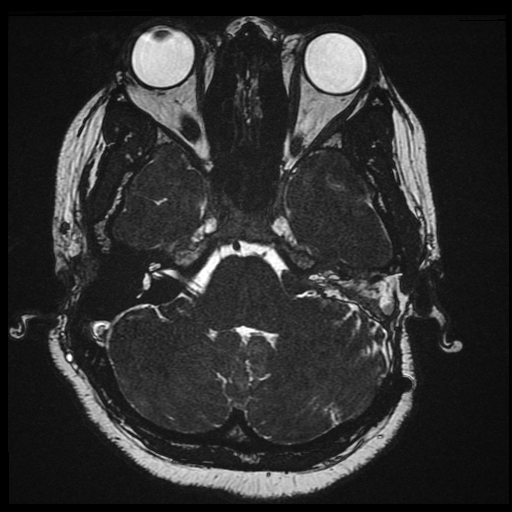
Routine clinical MRI of the inner ear region (axial, 1.5 T), woman; right side of the patient on the left.
High-resolution T2-weighted (FIESTA), slice 37 of 64 (counted upward, 0.5 mm apart).
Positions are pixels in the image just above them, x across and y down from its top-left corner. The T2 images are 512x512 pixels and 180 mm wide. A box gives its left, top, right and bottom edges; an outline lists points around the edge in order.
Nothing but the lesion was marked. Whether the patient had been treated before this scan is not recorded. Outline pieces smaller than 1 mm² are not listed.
Vestibular schwannoma (acoustic neuroma) on the left, box left=282, top=270, right=326, bottom=296. On this slice it is 16 mm along its longest axis and 9 mm across. Compared with the bright fluid it appears gray.
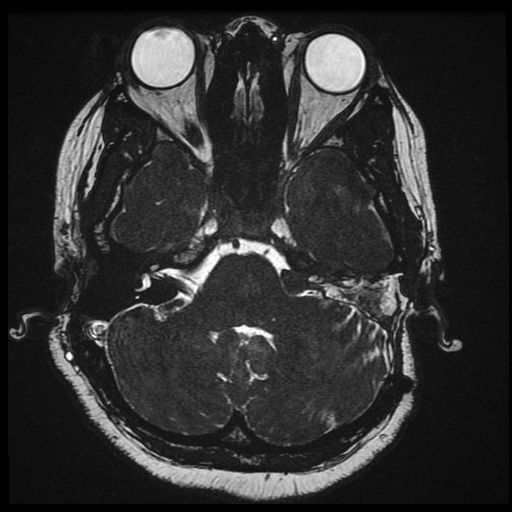
Slice 39 of 64, 1 mm higher.
Tumor: box left=282, top=269, right=324, bottom=294. On this slice it is 16 mm along its longest axis and 8.8 mm across.
These levels pass through the middle part of the tumor, which is 15 mm tall in all.